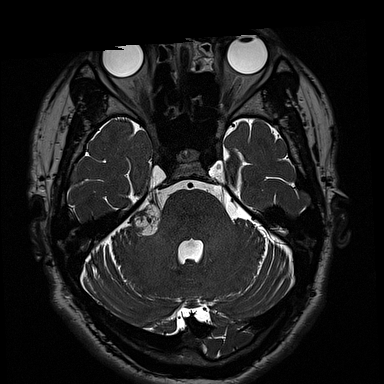
Axial 3 T MRI through the temporal bones and posterior fossa of a male patient; standard radiological display.
T2-weighted 3D SPACE image, slice 45/60 from the bottom; slice spacing 0.5 mm.
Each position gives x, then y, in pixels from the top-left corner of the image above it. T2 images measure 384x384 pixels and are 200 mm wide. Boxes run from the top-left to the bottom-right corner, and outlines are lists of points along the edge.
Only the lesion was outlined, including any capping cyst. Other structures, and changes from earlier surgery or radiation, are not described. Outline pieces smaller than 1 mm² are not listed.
Vestibular schwannoma (acoustic neuroma) on the right, box x1=130, y1=204, x2=161, y2=236. It measures 18 x 15 mm on this slice (longest diameter and the width at right angles to it). Its signal is lower than that of CSF on this sequence.
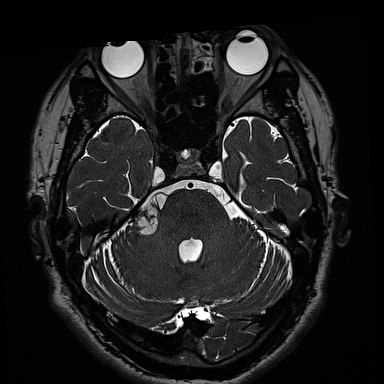
Slice 47 of 60, 1 mm higher.
Tumor: box x1=136, y1=206, x2=158, y2=236. It measures 17 x 13 mm on this slice (longest diameter and the width at right angles to it).
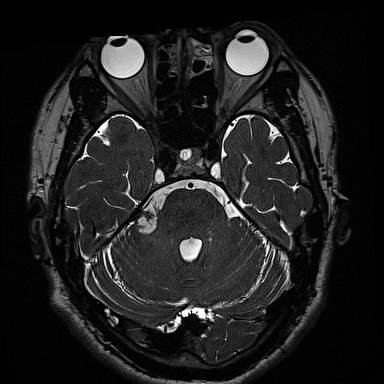
Slice 49 of 60, 1 mm higher.
Tumor: box x1=137, y1=212, x2=156, y2=235. It measures 13 x 11 mm on this slice (longest diameter and the width at right angles to it).
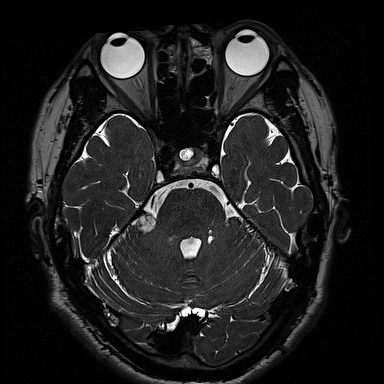
Slice 51 of 60, 1 mm higher.
Tumor: box x1=137, y1=215, x2=156, y2=232. It measures 11 x 9.6 mm on this slice (longest diameter and the width at right angles to it). It is darker than the cerebrospinal fluid.
These levels pass through the upper part of a right vestibular schwannoma (acoustic neuroma) that spans 20 mm from bottom to top.